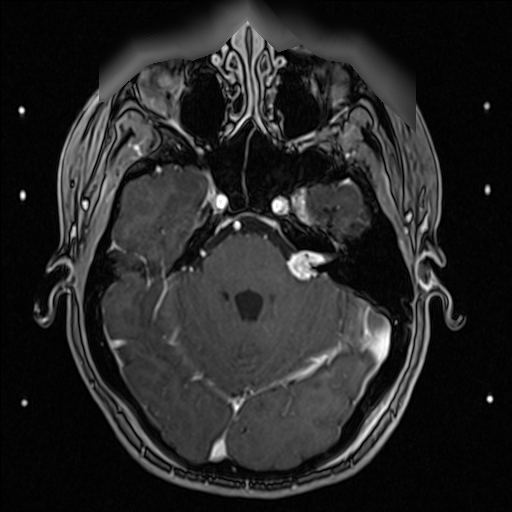
51-year-old female patient. Axial 3 T MRI through the skull base and posterior fossa, done to plan Gamma Knife treatment; right side of the patient on the left.
Contrast-enhanced T1-weighted image, slice 41/120 from the bottom; slice spacing 1.5 mm.
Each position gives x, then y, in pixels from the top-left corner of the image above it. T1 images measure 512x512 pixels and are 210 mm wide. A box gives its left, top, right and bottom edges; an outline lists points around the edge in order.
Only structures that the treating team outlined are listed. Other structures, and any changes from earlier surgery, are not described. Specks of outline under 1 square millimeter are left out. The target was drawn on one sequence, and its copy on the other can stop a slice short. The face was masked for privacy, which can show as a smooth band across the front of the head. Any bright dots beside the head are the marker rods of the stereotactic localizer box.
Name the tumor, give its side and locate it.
Left vestibular schwannoma: box (x1=288 y1=251 x2=326 y2=280). Longest in-plane diameter 16 mm, perpendicular width 12 mm. The lesion enhances.
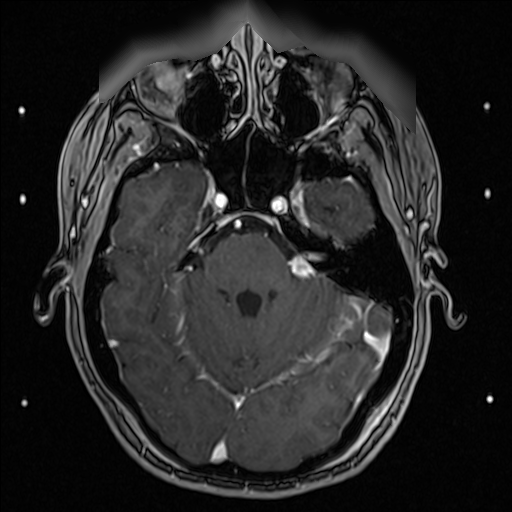
Next slice up, contrast-enhanced T1-weighted (42 of 120).
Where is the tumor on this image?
The tumor on this image: box (x1=291 y1=252 x2=321 y2=278). Longest in-plane diameter 13 mm, perpendicular width 10 mm. It enhances unevenly, with darker areas inside.
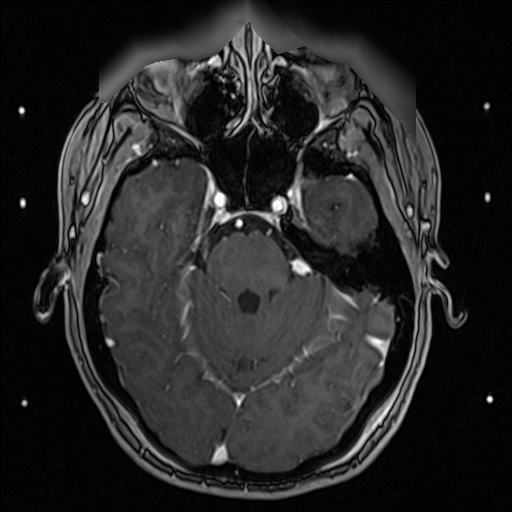
Next slice up, contrast-enhanced T1-weighted (43 of 120).
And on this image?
The tumor on this image: box (x1=292 y1=258 x2=309 y2=276). Longest in-plane diameter 7.9 mm, perpendicular width 6.8 mm. The lesion enhances fairly homogeneously.
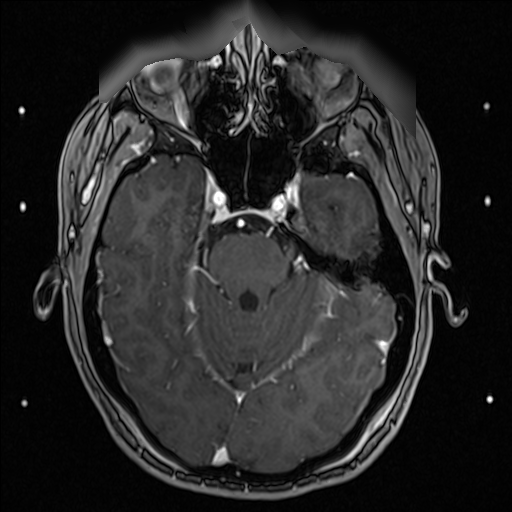
Next slice up, contrast-enhanced T1-weighted (44 of 120).
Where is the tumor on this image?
The tumor on this image: box (x1=294 y1=264 x2=304 y2=272). Longest in-plane diameter 4.2 mm, perpendicular width 3.2 mm. This is the highest slice with a tumor outline.
These levels pass through the upper part of a left vestibular schwannoma that spans 12 mm from bottom to top.